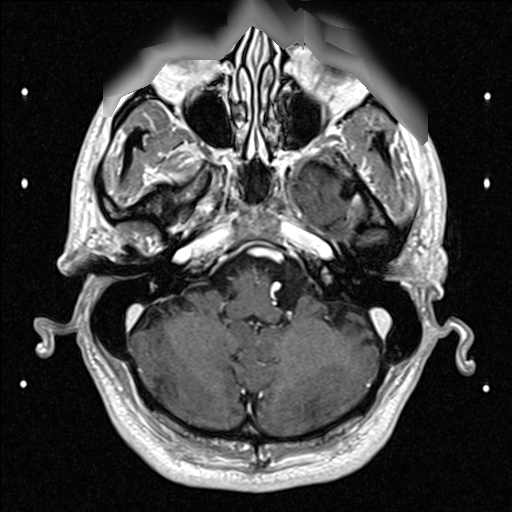
52-year-old male patient. Axial 1.5 T MRI through the skull base and posterior fossa, done to plan Gamma Knife treatment; right side of the patient on the left.
Slice 31 of 120, post-gadolinium T1-weighted (1.5 mm spacing, numbered from below).
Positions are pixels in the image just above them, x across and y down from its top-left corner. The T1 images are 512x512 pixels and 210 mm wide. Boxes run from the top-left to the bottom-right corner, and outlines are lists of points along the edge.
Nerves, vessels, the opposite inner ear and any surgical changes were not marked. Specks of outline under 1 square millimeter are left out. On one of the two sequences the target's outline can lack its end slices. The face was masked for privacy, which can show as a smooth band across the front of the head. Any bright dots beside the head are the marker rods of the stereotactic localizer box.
Left acoustic neuroma (vestibular schwannoma): box x1=322, y1=268, x2=331, y2=283. Longest in-plane diameter 6.3 mm, perpendicular width 3.2 mm. It enhances and is brighter than brain. The tumor's outline begins on this slice and continues upward.
The left cochlea: box x1=330, y1=263, x2=340, y2=270.
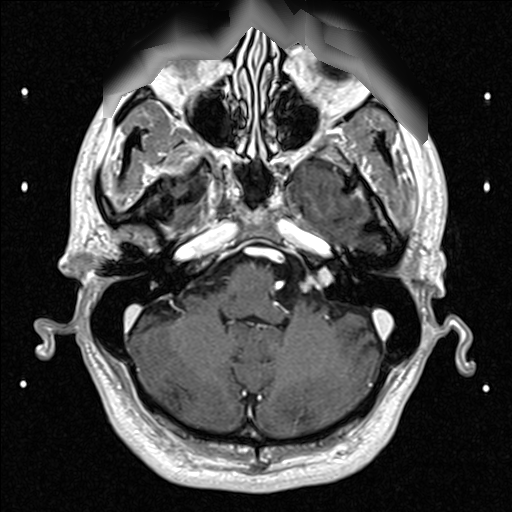
Next slice up, post-gadolinium T1-weighted (32 of 120).
Tumor: outline (x=333, y=278), (x=333, y=282), (x=327, y=286), (x=319, y=287), (x=311, y=285), (x=310, y=289), (x=306, y=293), (x=303, y=291), (x=300, y=287), (x=301, y=284), (x=306, y=281), (x=307, y=275), (x=317, y=275), (x=318, y=271), (x=324, y=267), (x=327, y=267). Longest in-plane diameter 14 mm, perpendicular width 8.2 mm. The lesion enhances.
The left cochlea: box x1=328, y1=260, x2=341, y2=268.
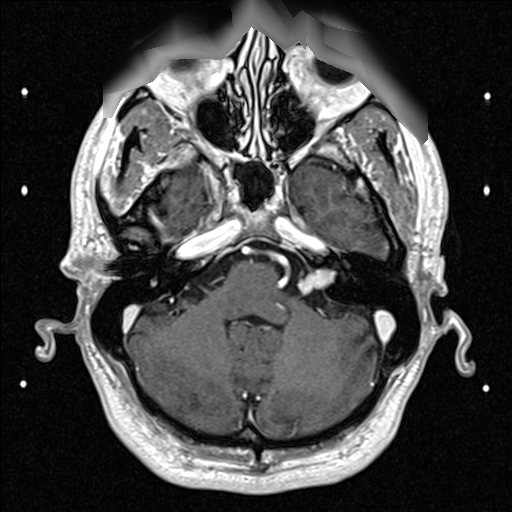
Next slice up, post-gadolinium T1-weighted (33 of 120).
Tumor: outline (x=298, y=286), (x=300, y=279), (x=305, y=279), (x=308, y=274), (x=314, y=272), (x=316, y=270), (x=327, y=270), (x=336, y=272), (x=333, y=282), (x=323, y=288), (x=313, y=289), (x=306, y=294), (x=303, y=294). Longest in-plane diameter 17 mm, perpendicular width 8.2 mm. It enhances strongly and fairly evenly.
The left cochlea: box x1=329, y1=260, x2=341, y2=269.
These levels pass through the lower part of a left acoustic neuroma (vestibular schwannoma) that spans 14 mm from bottom to top.
The shortest distance from the tumor to the cochlea, over all slices, is 1.5 mm.